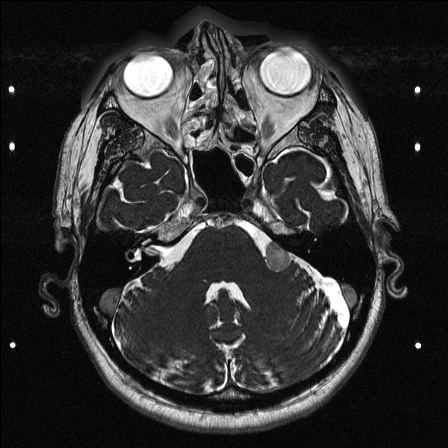
MRI through the posterior fossa, axial plane, 1.5 T. 69-year-old male patient; planning study for stereotactic radiosurgery. Anterior is up and the patient's left is on the viewer's right.
CISS, slice 26 of 80 (counted upward, 1.5 mm apart).
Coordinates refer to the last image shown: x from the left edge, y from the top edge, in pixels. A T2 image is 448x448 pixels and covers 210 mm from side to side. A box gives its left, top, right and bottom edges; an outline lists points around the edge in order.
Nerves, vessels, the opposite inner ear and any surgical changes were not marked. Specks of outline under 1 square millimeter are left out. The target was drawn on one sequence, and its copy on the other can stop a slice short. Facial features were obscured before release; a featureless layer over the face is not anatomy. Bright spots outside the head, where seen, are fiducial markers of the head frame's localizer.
On the patient's left side there is an acoustic neuroma (vestibular schwannoma): box left=266, top=242, right=290, bottom=271. It measures 14 x 11 mm on this slice (longest diameter and the width at right angles to it). It is darker than the cerebrospinal fluid.
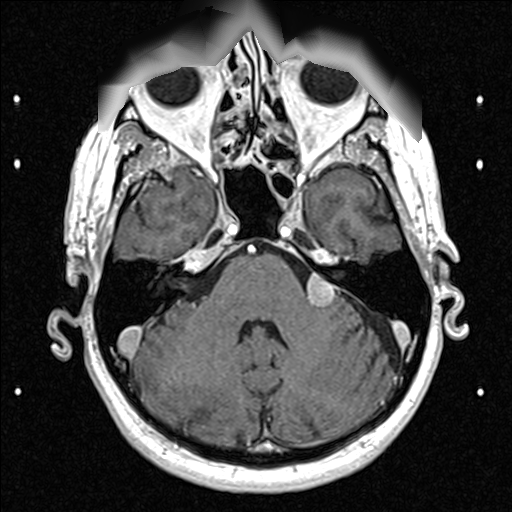
The matching T1-weighted with contrast slice (39 of 120).
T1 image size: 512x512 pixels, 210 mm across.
The tumor on this image: box left=307, top=274, right=335, bottom=307. It measures 14 x 11 mm on this slice (longest diameter and the width at right angles to it). The lesion enhances fairly homogeneously.
This level passes through the middle part of the tumor, which is 15 mm tall in all.